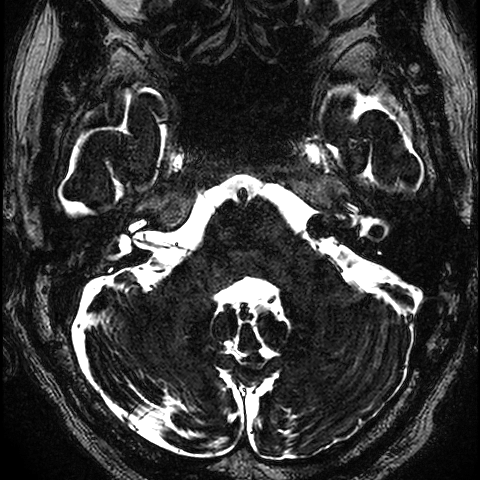
Routine clinical MRI of the inner ear region (axial, 3 T), man; right side of the patient on the left.
Slice 24 of 40, high-resolution T2-weighted (DRIVE) (0.5 mm spacing, numbered from below).
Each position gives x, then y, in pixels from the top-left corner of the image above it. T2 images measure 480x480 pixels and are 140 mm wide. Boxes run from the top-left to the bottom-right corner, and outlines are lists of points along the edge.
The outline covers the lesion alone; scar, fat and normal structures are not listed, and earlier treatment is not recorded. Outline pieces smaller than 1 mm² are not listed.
There is a left-sided acoustic neuroma (vestibular schwannoma), box left=307, top=213, right=353, bottom=242. On this slice it is 14 mm along its longest axis and 8.3 mm across. Compared with the bright fluid it appears gray.
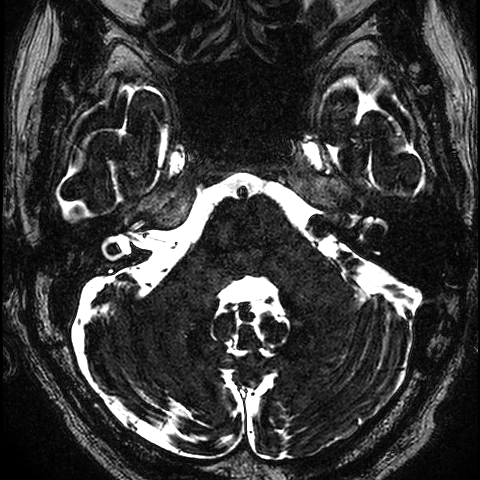
Slice 26 of 40.
The tumor on this image: box left=309, top=213, right=349, bottom=238. On this slice it is 12 mm along its longest axis and 8.1 mm across. It is darker than the cerebrospinal fluid.
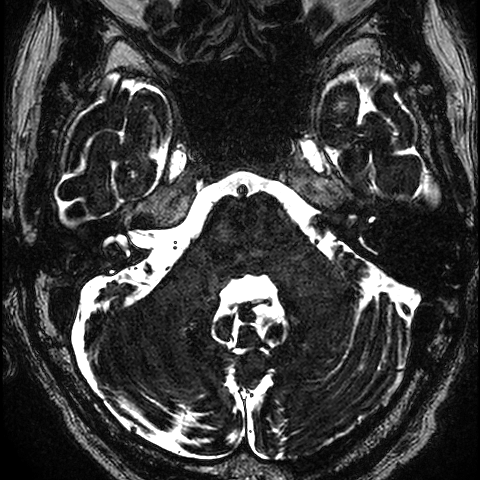
Slice 28 of 40.
The tumor on this image: box left=310, top=212, right=343, bottom=238. On this slice it is 9.9 mm along its longest axis and 7.7 mm across.
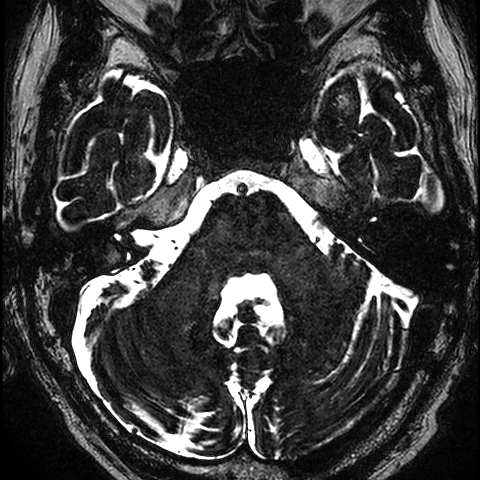
Slice 30 of 40.
The tumor on this image: box left=317, top=216, right=325, bottom=228. On this slice it is 3.9 mm along its longest axis and 2.2 mm across. The tumor's outline ends on this slice.
Largest axial size 14 x 8.3 mm, craniocaudal extent 8 mm, volume 0.41 cm³ (from the T2 outlines on all slices).